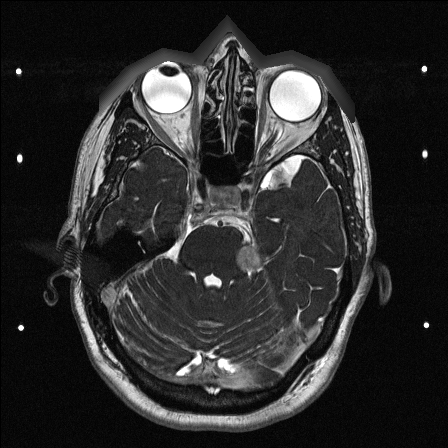
Axial MRI of the head at 1.5 T in a 66-year-old female patient, acquired for Gamma Knife radiosurgery planning. The patient's right is on the left of the image.
Slice 36 of 80, heavily T2-weighted 3D CISS (1.5 mm spacing, numbered from below).
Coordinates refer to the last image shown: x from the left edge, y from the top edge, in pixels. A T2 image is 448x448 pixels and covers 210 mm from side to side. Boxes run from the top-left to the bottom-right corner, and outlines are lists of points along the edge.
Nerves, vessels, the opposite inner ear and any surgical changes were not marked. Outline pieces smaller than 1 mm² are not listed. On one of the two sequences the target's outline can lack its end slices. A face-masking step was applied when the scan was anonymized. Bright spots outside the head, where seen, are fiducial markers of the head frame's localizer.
Acoustic neuroma (vestibular schwannoma) on the left, box x1=236, y1=246, x2=262, y2=273. Longest in-plane diameter 13 mm, perpendicular width 12 mm. Its signal is lower than that of CSF on this sequence.
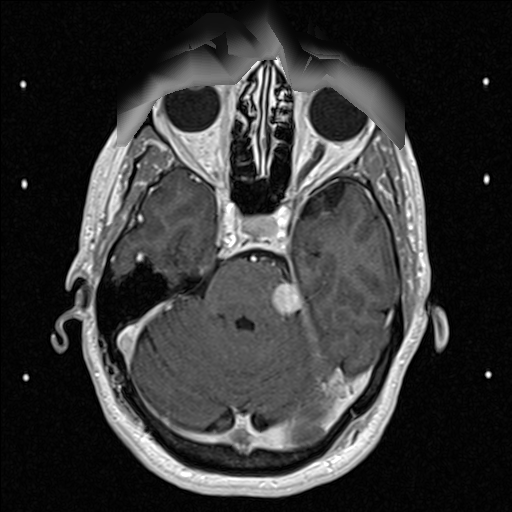
Nearly the same level, T1-weighted with contrast, slice 46/120.
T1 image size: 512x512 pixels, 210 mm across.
Schwannoma, box x1=271, y1=284, x2=301, y2=315. Longest in-plane diameter 13 mm, perpendicular width 12 mm. It enhances strongly and fairly evenly.
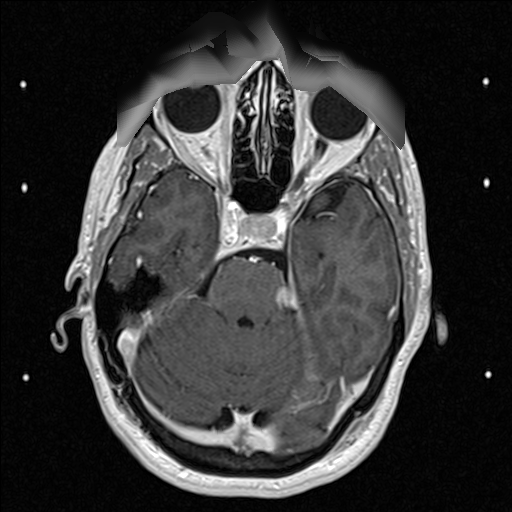
Slice 47 of 120, T1-weighted with contrast.
Schwannoma, box x1=276, y1=288, x2=298, y2=311. Longest in-plane diameter 10 mm, perpendicular width 9.5 mm. It enhances and is brighter than brain. This is the highest slice with a tumor outline.
These levels pass through the upper part of a left acoustic neuroma (vestibular schwannoma) that spans 21 mm from bottom to top.